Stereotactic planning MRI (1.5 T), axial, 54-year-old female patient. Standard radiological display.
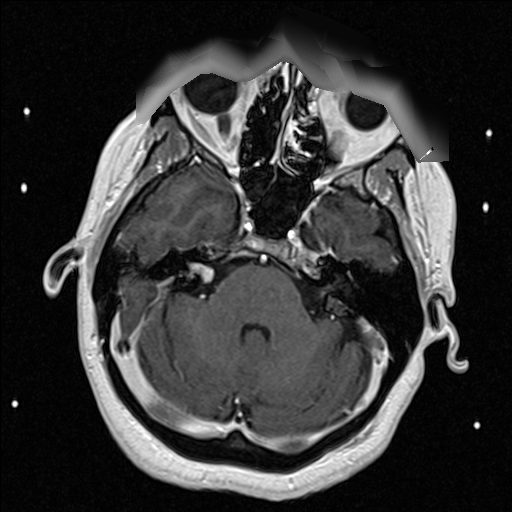
T1-weighted with contrast image, slice 42/120 from the bottom; slice spacing 1.5 mm.
FINDINGS:
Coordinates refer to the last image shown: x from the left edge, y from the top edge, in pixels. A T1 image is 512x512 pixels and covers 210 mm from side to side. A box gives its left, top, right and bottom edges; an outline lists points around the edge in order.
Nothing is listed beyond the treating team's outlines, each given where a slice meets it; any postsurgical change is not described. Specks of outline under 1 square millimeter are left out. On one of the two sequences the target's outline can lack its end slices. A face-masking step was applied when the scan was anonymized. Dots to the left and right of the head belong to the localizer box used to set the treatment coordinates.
There is a right-sided acoustic neuroma (vestibular schwannoma), outline (211,281), (204,282), (201,274), (191,270), (190,264), (193,263), (201,264), (213,269), (214,273). Longest in-plane diameter 11 mm, perpendicular width 6.2 mm. The lesion enhances.
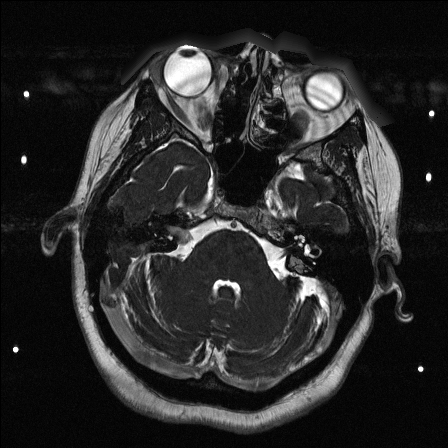
Thin-slice T2-weighted CISS image at about the same level (slice 26 of 80).
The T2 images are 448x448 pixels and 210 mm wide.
The tumor on this image: outline (188,242), (184,244), (181,244), (178,237), (169,232), (168,229), (168,226), (178,227), (190,233), (190,238). Longest in-plane diameter 12 mm, perpendicular width 6.6 mm. Compared with the bright fluid it appears gray.
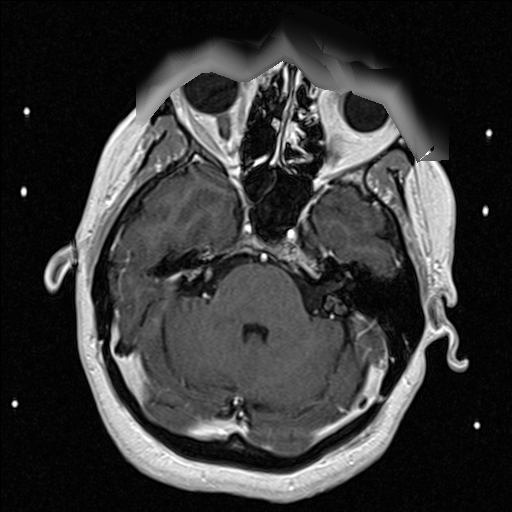
T1-weighted with contrast, one slice higher (43/120).
The tumor on this image: box (x1=206 y1=270 x2=211 y2=278). Longest in-plane diameter 3.5 mm, perpendicular width 2.4 mm. It is bright after contrast. This slice clips the upper edge of the tumor.
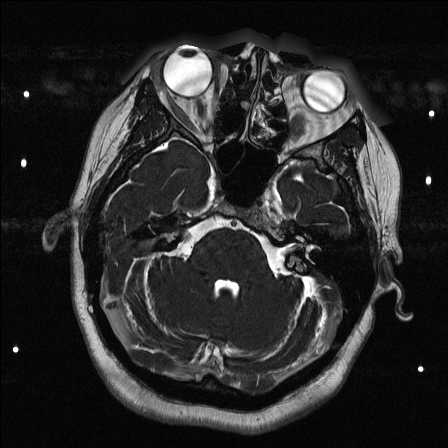
Thin-slice T2-weighted CISS image at about the same level (slice 27 of 80).
The tumor on this image: box (x1=179 y1=231 x2=189 y2=241). Longest in-plane diameter 5.6 mm, perpendicular width 3.8 mm.
Impression:
These levels pass through the upper part of a right acoustic neuroma (vestibular schwannoma) that spans 7.5 mm from bottom to top.